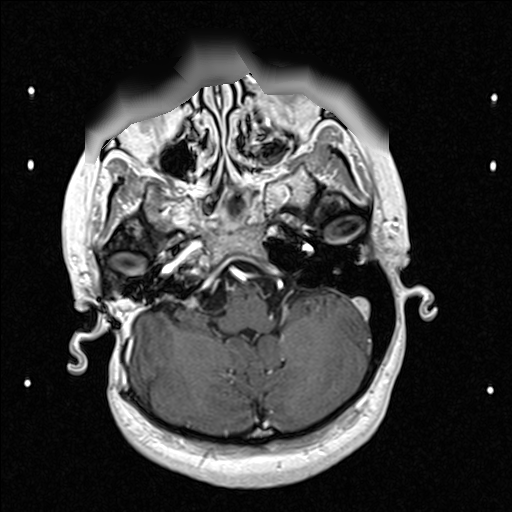
46-year-old woman. Axial 1.5 T MRI through the skull base and posterior fossa, done to plan Gamma Knife treatment; right side of the patient on the left.
Post-gadolinium T1-weighted, slice 35 of 120 (counted upward, 1.5 mm apart).
Findings:
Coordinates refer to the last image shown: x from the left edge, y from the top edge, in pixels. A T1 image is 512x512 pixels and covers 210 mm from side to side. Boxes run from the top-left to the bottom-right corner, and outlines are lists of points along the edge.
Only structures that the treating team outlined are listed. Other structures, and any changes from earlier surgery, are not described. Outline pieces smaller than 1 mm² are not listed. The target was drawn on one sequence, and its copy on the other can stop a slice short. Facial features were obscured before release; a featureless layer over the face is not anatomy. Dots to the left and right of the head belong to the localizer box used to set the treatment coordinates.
On the patient's right side there is a vestibular schwannoma: box [185, 298, 197, 308]. It measures 5 x 4.2 mm on this slice (longest diameter and the width at right angles to it). The lesion enhances. This slice clips the lower edge of the tumor.
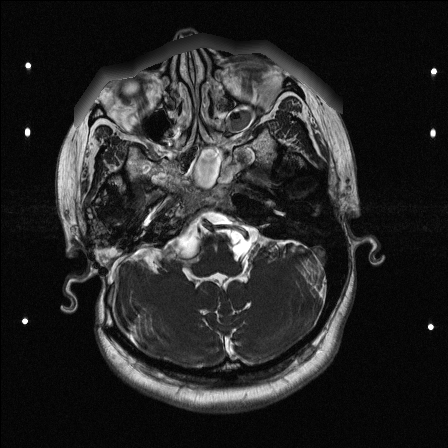
Heavily T2-weighted 3D CISS, slice 28 of 80 (counted upward, 1.5 mm apart).
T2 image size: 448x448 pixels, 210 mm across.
Tumor: outline (177, 245), (176, 250), (173, 256), (170, 258), (164, 257), (161, 252), (174, 243). It measures 8.5 x 5.4 mm on this slice (longest diameter and the width at right angles to it). It is darker than the cerebrospinal fluid.
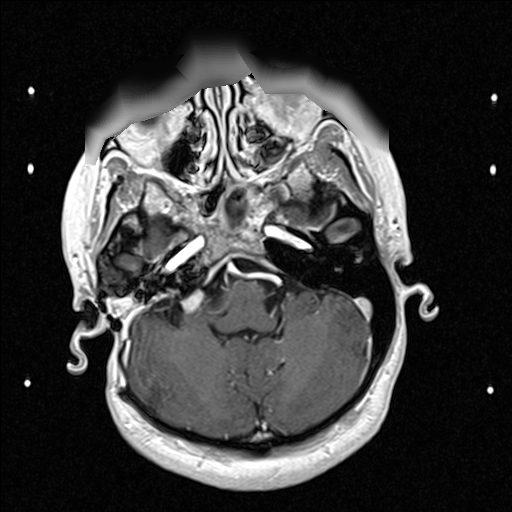
Nearly the same level, post-gadolinium T1-weighted, slice 36/120.
Tumor: outline (204, 294), (202, 301), (194, 312), (192, 313), (185, 312), (181, 304), (183, 302), (187, 301), (199, 291), (202, 291). It measures 11 x 6.3 mm on this slice (longest diameter and the width at right angles to it). Enhancement is strong and mostly uniform.
Impression:
These levels pass through the lower part of the tumor, which is 18 mm tall in all.